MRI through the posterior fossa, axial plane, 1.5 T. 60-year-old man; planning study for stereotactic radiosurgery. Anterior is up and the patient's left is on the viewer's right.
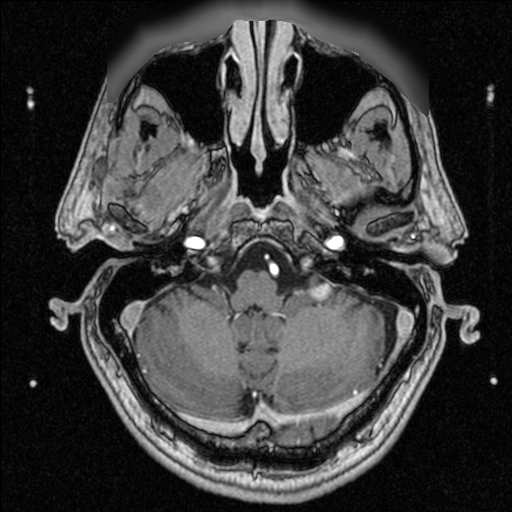
Post-gadolinium T1-weighted, slice 26 of 120 (counted upward, 1.5 mm apart).
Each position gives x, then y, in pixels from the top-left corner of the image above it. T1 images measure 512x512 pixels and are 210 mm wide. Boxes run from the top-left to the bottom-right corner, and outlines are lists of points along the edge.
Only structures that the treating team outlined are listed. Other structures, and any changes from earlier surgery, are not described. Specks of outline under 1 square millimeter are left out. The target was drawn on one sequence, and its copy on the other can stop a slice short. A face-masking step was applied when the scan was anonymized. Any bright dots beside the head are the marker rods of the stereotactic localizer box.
On the patient's left side there is a vestibular schwannoma: outline [310, 294], [311, 289], [325, 284], [328, 284], [331, 289], [330, 292], [327, 297], [321, 301], [312, 296]. It measures 8.6 x 6.3 mm on this slice (longest diameter and the width at right angles to it). The lesion enhances. The tumor's outline begins on this slice and continues upward.
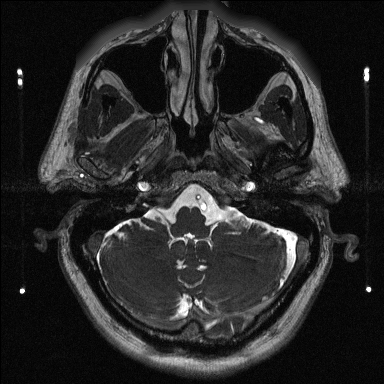
Nearly the same level, heavily T2-weighted 3D CISS, slice 17/80.
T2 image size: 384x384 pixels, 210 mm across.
Tumor: outline [247, 219], [245, 226], [239, 230], [231, 227], [229, 224], [229, 220], [234, 215], [242, 215]. It measures 10 x 8.5 mm on this slice (longest diameter and the width at right angles to it).
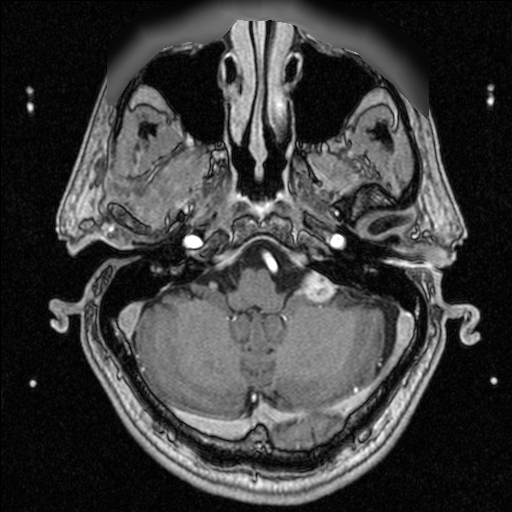
Slice 27 of 120, post-gadolinium T1-weighted.
Tumor: outline [334, 285], [334, 291], [333, 295], [328, 299], [321, 302], [315, 302], [308, 299], [305, 294], [304, 285], [306, 279], [313, 273], [318, 273]. It measures 13 x 12 mm on this slice (longest diameter and the width at right angles to it). It is bright after contrast.
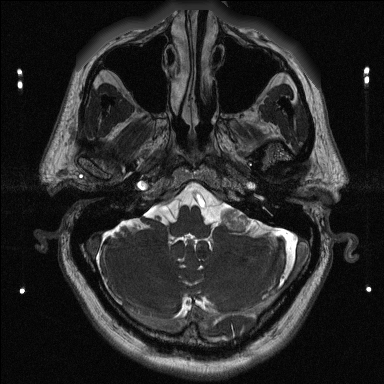
Nearly the same level, heavily T2-weighted 3D CISS, slice 18/80.
Tumor: outline [250, 222], [248, 225], [244, 229], [241, 231], [232, 230], [228, 227], [225, 221], [224, 217], [228, 210], [231, 208], [234, 208], [243, 212], [248, 217]. It measures 14 x 12 mm on this slice (longest diameter and the width at right angles to it). It is darker than the cerebrospinal fluid.
Left cochlea: box left=254, top=194, right=261, bottom=199.
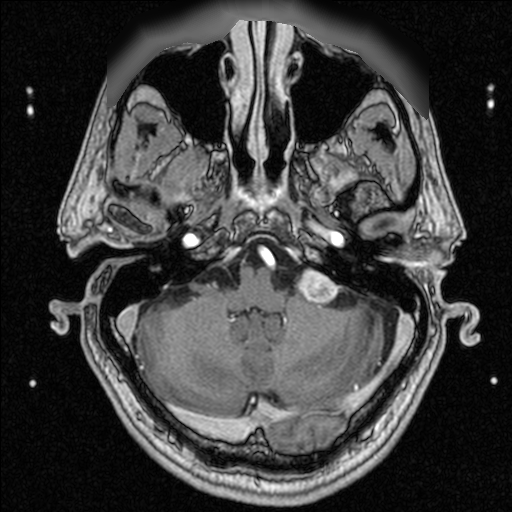
Slice 28 of 120, post-gadolinium T1-weighted.
Tumor: outline [338, 289], [335, 296], [328, 302], [315, 302], [307, 300], [299, 289], [298, 284], [306, 271], [313, 271], [328, 278], [337, 286]. It measures 17 x 13 mm on this slice (longest diameter and the width at right angles to it). It enhances and is brighter than brain.
Left cochlea: box left=340, top=252, right=351, bottom=260.
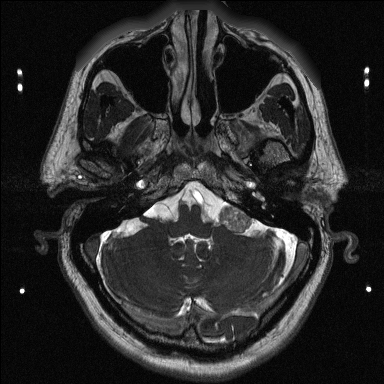
Nearly the same level, heavily T2-weighted 3D CISS, slice 19/80.
Tumor: outline [252, 221], [250, 226], [244, 230], [234, 231], [228, 228], [221, 221], [221, 217], [227, 206], [233, 206], [244, 211], [251, 218]. It measures 17 x 13 mm on this slice (longest diameter and the width at right angles to it).
Left cochlea: box left=252, top=192, right=262, bottom=199.
These levels pass through the lower part of the tumor, which is 21 mm tall in all.
At their closest over all slices, the outlines of the tumor and the cochlea are 3.7 mm apart.